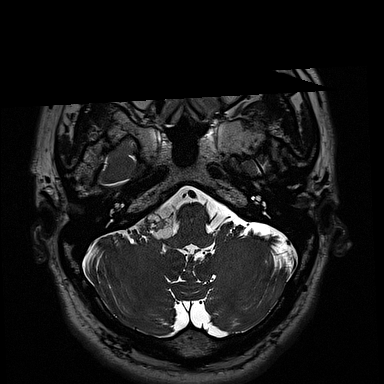
Axial 3 T MRI through the temporal bones and posterior fossa of a man; standard radiological display.
T2-weighted 3D SPACE image, slice 22/60 from the bottom; slice spacing 0.5 mm.
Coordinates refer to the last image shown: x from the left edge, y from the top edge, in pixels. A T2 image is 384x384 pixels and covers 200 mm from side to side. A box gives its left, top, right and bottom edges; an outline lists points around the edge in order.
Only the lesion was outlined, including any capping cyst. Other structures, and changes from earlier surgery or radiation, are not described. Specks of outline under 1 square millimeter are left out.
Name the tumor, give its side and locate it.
On the patient's right side there is a vestibular schwannoma: outline [168,208], [157,209], [152,214], [148,214], [147,218], [145,219], [145,225], [148,233], [156,239], [167,239], [172,236], [173,225], [174,225], [173,214]. On this slice it is 17 mm along its longest axis and 16 mm across. Compared with the bright fluid it appears gray.
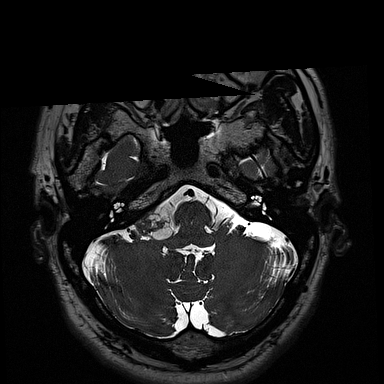
1 mm higher: slice 24/60.
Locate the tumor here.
Schwannoma, outline [164,205], [157,205], [156,208], [154,208], [151,212], [140,218], [138,222], [136,222], [135,227], [137,227], [137,231], [142,238], [151,240], [163,240], [173,236], [173,230], [170,226], [170,216], [168,210]. On this slice it is 21 mm along its longest axis and 20 mm across.
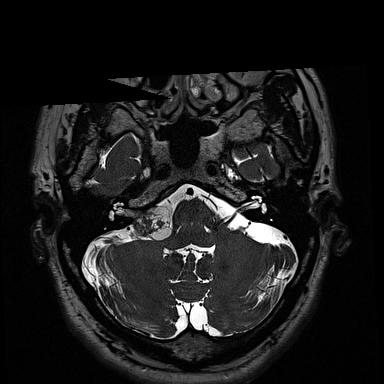
1 mm higher: slice 26/60.
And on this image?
Schwannoma, outline [120,209], [121,215], [125,217], [133,217], [134,229], [138,237], [148,237], [153,240], [163,241], [172,235], [173,215], [171,209], [168,207], [154,206], [148,208], [146,212], [140,212], [138,209]. On this slice it is 30 mm along its longest axis and 21 mm across. Its signal is lower than that of CSF on this sequence.
These levels pass through the lower part of a right vestibular schwannoma that spans 20 mm from bottom to top.